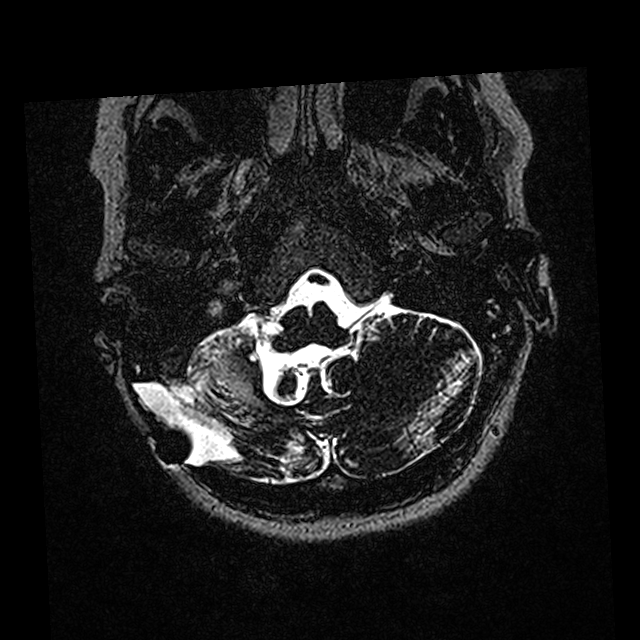
Axial 1.5 T MRI through the temporal bones and posterior fossa of a female patient; standard radiological display.
Heavily T2-weighted image, slice 19/72 from the bottom; slice spacing 0.6 mm.
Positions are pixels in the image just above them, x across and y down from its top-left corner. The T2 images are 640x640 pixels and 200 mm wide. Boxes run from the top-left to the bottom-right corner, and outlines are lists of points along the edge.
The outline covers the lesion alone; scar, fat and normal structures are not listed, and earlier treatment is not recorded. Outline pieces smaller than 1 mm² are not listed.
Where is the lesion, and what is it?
There is a right-sided vestibular schwannoma, box [259, 308, 270, 318]. It measures 3.6 x 3.4 mm on this slice (longest diameter and the width at right angles to it). This slice clips the lower edge of the tumor.
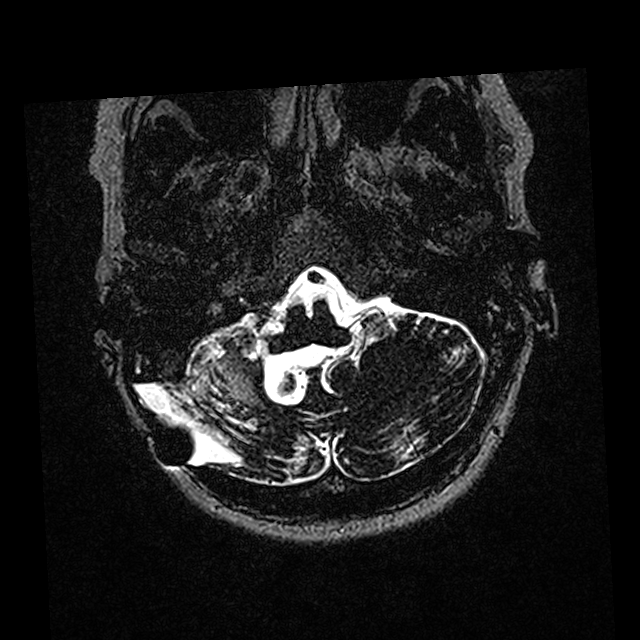
Slice 21 of 72, 1.2 mm higher.
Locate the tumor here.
Tumor: outline (268, 305), (264, 305), (264, 306), (260, 307), (256, 311), (256, 316), (259, 319), (258, 324), (255, 325), (256, 330), (262, 329), (264, 324), (268, 323), (269, 320), (271, 319), (271, 308). It measures 8.6 x 5.3 mm on this slice (longest diameter and the width at right angles to it).
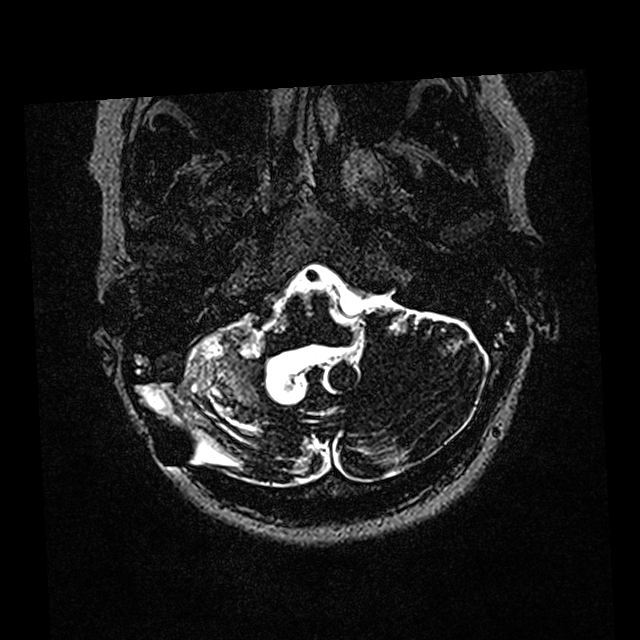
Slice 23 of 72, 1.2 mm higher.
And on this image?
Tumor: outline (265, 304), (257, 304), (255, 307), (256, 316), (252, 320), (252, 329), (255, 332), (260, 332), (271, 321), (272, 309), (270, 306), (265, 305). It measures 9.3 x 6.5 mm on this slice (longest diameter and the width at right angles to it). Compared with the bright fluid it appears gray.
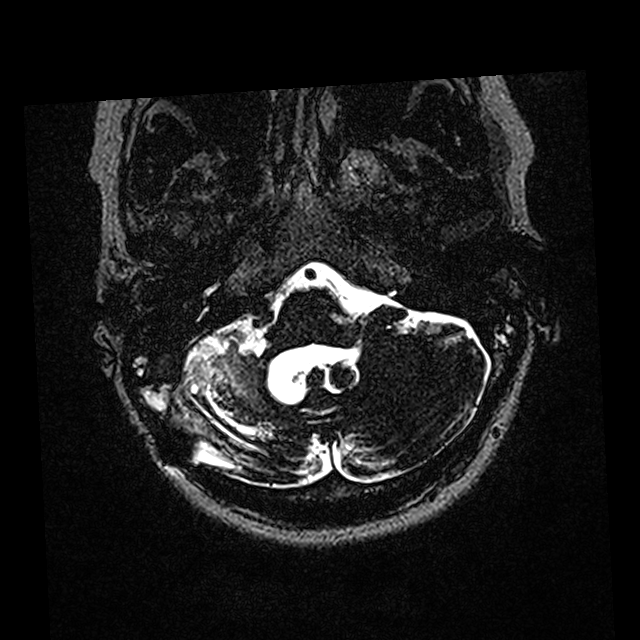
Slice 25 of 72, 1.2 mm higher.
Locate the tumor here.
Tumor: outline (267, 299), (255, 300), (252, 304), (252, 312), (254, 315), (254, 328), (263, 328), (268, 325), (271, 325), (273, 322), (274, 310), (271, 310), (269, 308), (269, 301). It measures 9.9 x 8.2 mm on this slice (longest diameter and the width at right angles to it).
These levels pass through the lower part of the tumor, which is 19 mm tall in all.